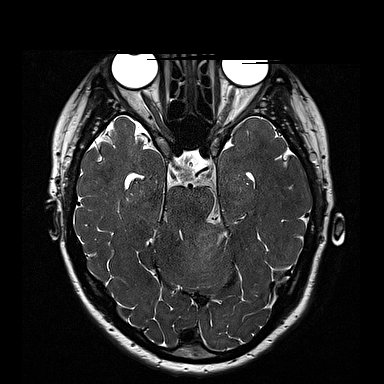
Axial 3 T MRI through the temporal bones and posterior fossa of a female patient; standard radiological display.
Slice 70 of 80, heavily T2-weighted (0.5 mm spacing, numbered from below).
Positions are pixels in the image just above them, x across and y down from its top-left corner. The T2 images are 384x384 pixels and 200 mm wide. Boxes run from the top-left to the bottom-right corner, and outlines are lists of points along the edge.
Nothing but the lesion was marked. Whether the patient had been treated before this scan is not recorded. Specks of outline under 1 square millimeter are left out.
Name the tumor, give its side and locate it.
Left vestibular schwannoma: outline [219,223], [217,223], [217,224], [203,223], [201,228], [198,230], [197,234], [195,235], [195,242], [197,243], [197,245], [200,248], [202,248], [203,250], [211,250], [216,245], [219,235], [223,232], [223,226]. Longest in-plane diameter 17 mm, perpendicular width 14 mm. Compared with the bright fluid it appears gray.
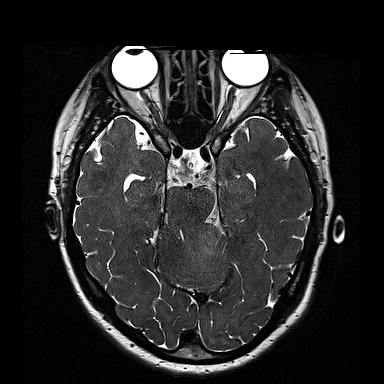
Slice 72 of 80.
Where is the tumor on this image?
The tumor on this image: outline [205,224], [200,227], [199,231], [196,234], [196,247], [197,247], [197,250], [199,250], [199,251], [202,251], [204,253], [210,253], [210,252], [214,251], [216,243], [219,239], [219,229], [211,224]. Longest in-plane diameter 16 mm, perpendicular width 14 mm.
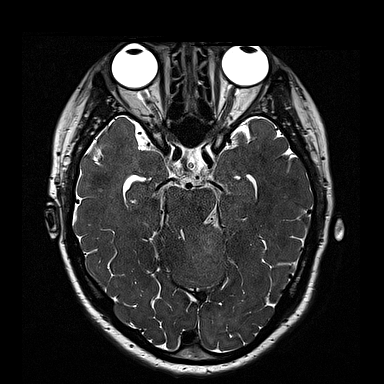
Slice 74 of 80.
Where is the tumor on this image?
The tumor on this image: outline [202,224], [197,234], [197,240], [200,250], [206,251], [217,247], [221,243], [223,233], [218,228], [214,228], [213,226], [206,226], [206,224]. Longest in-plane diameter 15 mm, perpendicular width 14 mm. Its signal is lower than that of CSF on this sequence.
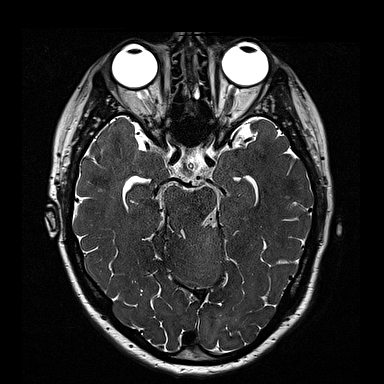
Slice 76 of 80.
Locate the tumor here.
The tumor on this image: outline [209,226], [205,230], [200,231], [200,233], [199,233], [199,244], [201,244], [201,246], [205,247], [207,250], [209,250], [210,253], [214,253], [220,246], [221,232], [218,227]. Longest in-plane diameter 14 mm, perpendicular width 12 mm. Its signal is lower than that of CSF on this sequence.
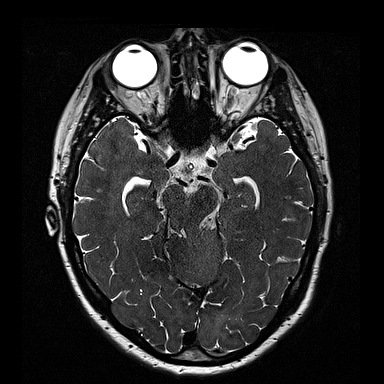
Slice 78 of 80.
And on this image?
The tumor on this image: outline [217,230], [213,230], [213,231], [205,230], [199,236], [199,247], [206,248], [209,245], [211,245], [213,243], [213,241], [215,240]. Longest in-plane diameter 13 mm, perpendicular width 7.7 mm.
These levels pass through the upper part of a left vestibular schwannoma that spans 35 mm from bottom to top.